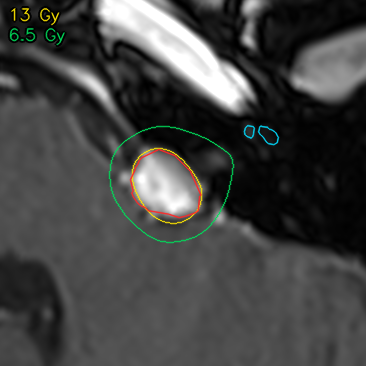
Radiosurgery plan review: outlines and dose lines on magnified axial MRI, field 50 mm wide, radiological orientation. 51-year-old female patient.
Lower level, contrast-enhanced T1-weighted.
Findings:
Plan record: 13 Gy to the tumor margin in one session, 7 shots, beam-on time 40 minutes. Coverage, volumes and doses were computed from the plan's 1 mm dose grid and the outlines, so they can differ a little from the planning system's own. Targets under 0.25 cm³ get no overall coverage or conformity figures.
Red: the target, a left vestibular schwannoma (acoustic neuroma). Yellow: the 13 Gy prescription isodose line. Green: the 6.5 Gy line, half the prescription. The cyan line outlines the left cochlea. The prescription line covers about 98% of the target on this slice. On this slice the 6.5 Gy line does not reach the cochlea.
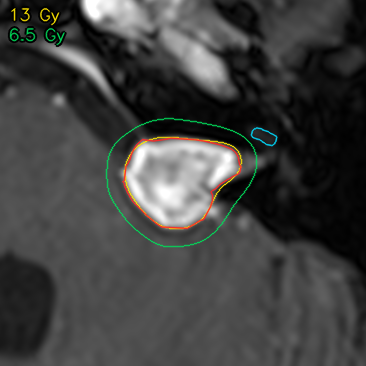
Level of the largest cross-section, contrast-enhanced T1-weighted.
Here practically all of the target lies within the prescription isodose. On this slice the 6.5 Gy line does not reach the cochlea.
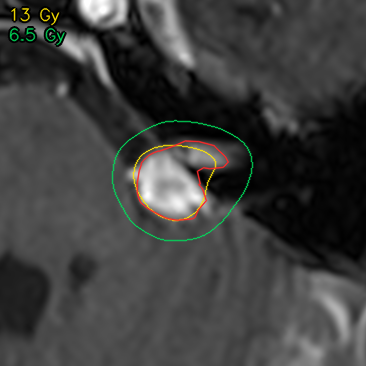
Contrast-enhanced T1-weighted, upper part of the target.
The prescription line covers about 89% of the target on this slice.
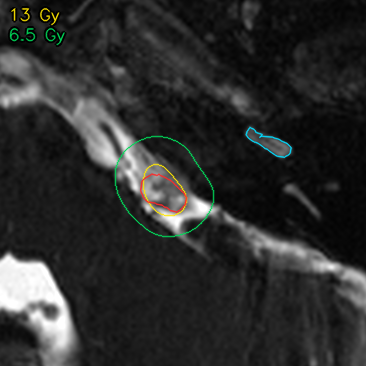
High-resolution T2-weighted (CISS), level of the cochlea.
The prescription line covers about 98% of the target on this slice. On this slice the 6.5 Gy line does not reach the cochlea.
Impression:
The target volume is 0.90 cm³ and the prescription isodose volume is 0.95 cm³. Coverage is about 96% and selectivity about 0.91, for a Paddick conformity index of about 0.87. The gradient index is about 2.7. The maximum dose is about 25 Gy, so the prescription falls on the 51% isodose.
Whole-cochlea dose: mean ~2.6 Gy, maximum ~4.9 Gy.